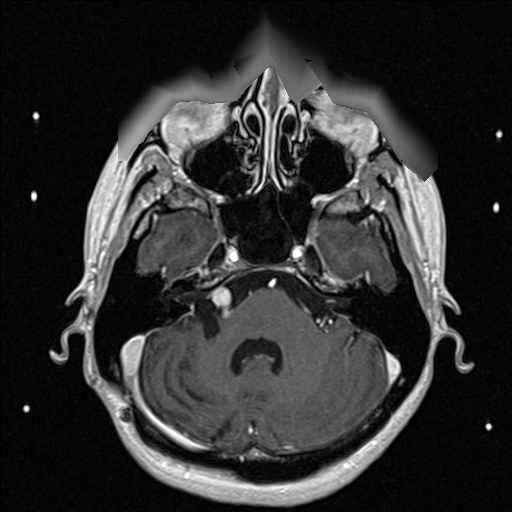
MRI through the posterior fossa, axial plane, 1.5 T. 43-year-old female patient; planning study for stereotactic radiosurgery. Anterior is up and the patient's left is on the viewer's right.
Contrast-enhanced T1-weighted 3D gradient-echo image, slice 36/120 from the bottom; slice spacing 1.5 mm.
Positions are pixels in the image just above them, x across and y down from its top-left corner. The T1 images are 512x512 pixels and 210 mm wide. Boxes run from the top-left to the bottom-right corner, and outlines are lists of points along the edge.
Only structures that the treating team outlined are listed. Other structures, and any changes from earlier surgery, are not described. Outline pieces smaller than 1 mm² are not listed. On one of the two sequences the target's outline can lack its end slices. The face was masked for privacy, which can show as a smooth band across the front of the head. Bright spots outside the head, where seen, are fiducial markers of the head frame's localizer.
There is a right-sided vestibular schwannoma, outline (220 287), (228 290), (230 294), (230 314), (228 318), (226 320), (222 317), (222 313), (213 301), (211 295), (214 291). Longest in-plane diameter 14 mm, perpendicular width 7.8 mm. It is bright after contrast.
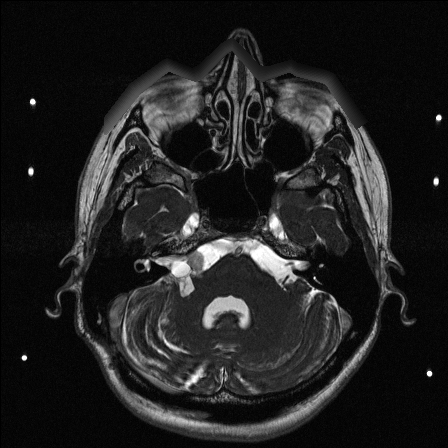
Nearly the same level, thin-slice T2-weighted CISS, slice 27/80.
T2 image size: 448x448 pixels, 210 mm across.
Tumor: outline (199 278), (196 276), (196 273), (188 263), (187 259), (189 255), (195 251), (200 253), (203 258), (201 277). Longest in-plane diameter 13 mm, perpendicular width 7.6 mm. Compared with the bright fluid it appears gray.
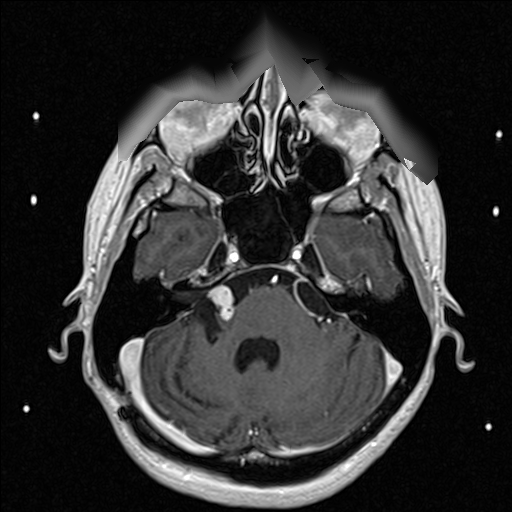
Next slice up, contrast-enhanced T1-weighted 3D gradient-echo (37 of 120).
Tumor: outline (228 321), (222 318), (219 309), (211 297), (208 296), (210 291), (221 285), (229 288), (231 291), (233 299), (232 304), (234 309), (233 314), (231 318). Longest in-plane diameter 15 mm, perpendicular width 10 mm. It is bright after contrast.
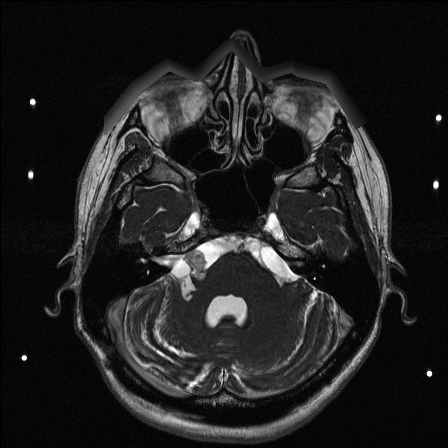
Nearly the same level, thin-slice T2-weighted CISS, slice 28/80.
Tumor: outline (200 281), (196 279), (195 276), (195 273), (187 260), (184 259), (187 254), (195 250), (202 253), (205 261), (204 266), (206 270), (205 275), (204 278). Longest in-plane diameter 15 mm, perpendicular width 9.7 mm. It is darker than the cerebrospinal fluid.
These levels pass through the lower part of a right vestibular schwannoma that spans 16 mm from bottom to top.